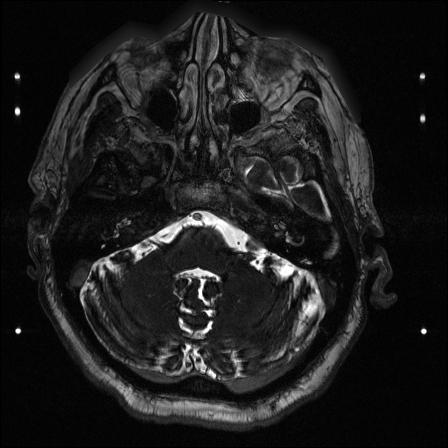
Stereotactic planning MRI (3 T), axial, 83-year-old man. Standard radiological display.
Thin-slice T2-weighted CISS image, slice 28/80 from the bottom; slice spacing 1.5 mm.
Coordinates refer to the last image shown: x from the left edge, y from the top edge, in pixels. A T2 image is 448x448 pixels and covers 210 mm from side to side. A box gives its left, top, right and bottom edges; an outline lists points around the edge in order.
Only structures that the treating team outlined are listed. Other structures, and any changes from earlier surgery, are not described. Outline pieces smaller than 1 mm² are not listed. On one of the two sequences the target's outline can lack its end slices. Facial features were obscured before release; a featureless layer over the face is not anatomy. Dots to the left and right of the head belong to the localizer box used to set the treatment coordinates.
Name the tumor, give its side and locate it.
Vestibular schwannoma (acoustic neuroma) on the left, outline (x=270, y=241), (x=270, y=243), (x=267, y=243), (x=266, y=246), (x=257, y=252), (x=250, y=252), (x=246, y=247), (x=248, y=241), (x=249, y=239), (x=261, y=238). It measures 12 x 6.7 mm on this slice (longest diameter and the width at right angles to it). Compared with the bright fluid it appears gray.
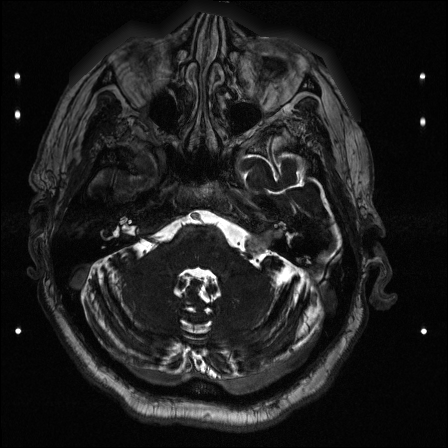
Slice 29 of 80, thin-slice T2-weighted CISS.
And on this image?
The tumor on this image: outline (x=283, y=232), (x=283, y=236), (x=279, y=238), (x=273, y=239), (x=269, y=246), (x=263, y=254), (x=255, y=255), (x=251, y=254), (x=246, y=251), (x=244, y=246), (x=245, y=240), (x=249, y=235), (x=260, y=234), (x=267, y=231), (x=279, y=229). It measures 20 x 11 mm on this slice (longest diameter and the width at right angles to it).
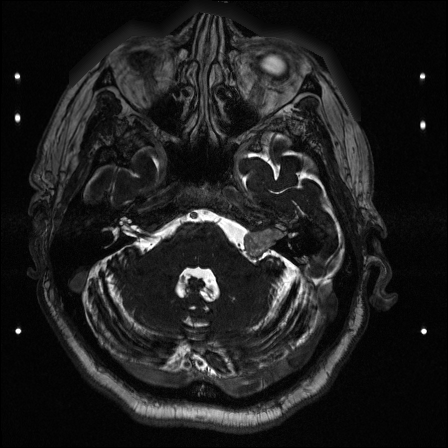
Slice 30 of 80, thin-slice T2-weighted CISS.
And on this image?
The tumor on this image: outline (x=284, y=234), (x=283, y=237), (x=275, y=241), (x=274, y=244), (x=269, y=247), (x=261, y=256), (x=255, y=257), (x=246, y=252), (x=244, y=241), (x=245, y=236), (x=248, y=233), (x=262, y=231), (x=269, y=229), (x=276, y=229). It measures 20 x 12 mm on this slice (longest diameter and the width at right angles to it).
These levels pass through the lower part of a left vestibular schwannoma (acoustic neuroma) that spans 10 mm from bottom to top.